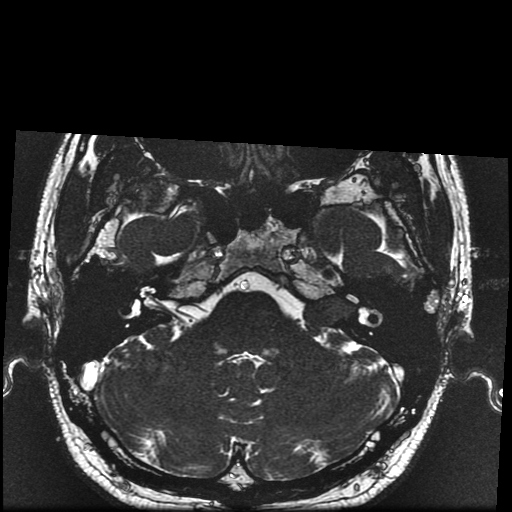
Routine clinical MRI of the inner ear region (axial, 1.5 T), male patient; right side of the patient on the left.
Heavily T2-weighted 3D FIESTA, slice 27 of 56 (counted upward, 0.5 mm apart).
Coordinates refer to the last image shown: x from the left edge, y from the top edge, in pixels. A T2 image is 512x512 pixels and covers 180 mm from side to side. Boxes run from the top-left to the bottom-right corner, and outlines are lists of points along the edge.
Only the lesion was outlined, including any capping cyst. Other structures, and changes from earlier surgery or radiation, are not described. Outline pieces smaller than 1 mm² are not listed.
Acoustic neuroma (vestibular schwannoma) on the left, box left=303, top=296, right=359, bottom=327. On this slice it is 20 mm along its longest axis and 10 mm across. Its signal is lower than that of CSF on this sequence.
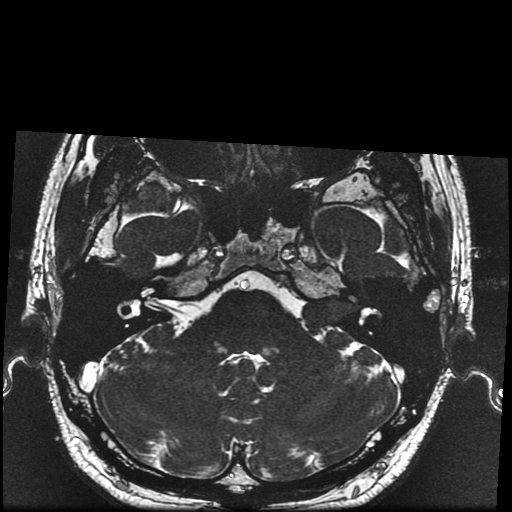
Slice 29 of 56.
The tumor on this image: box left=302, top=300, right=363, bottom=330. On this slice it is 22 mm along its longest axis and 11 mm across.
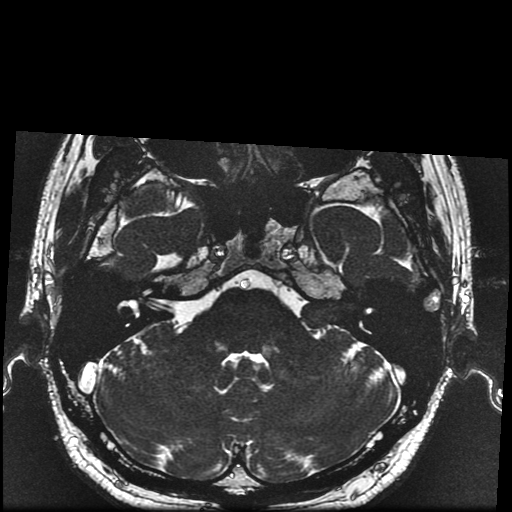
Slice 31 of 56.
The tumor on this image: box left=302, top=298, right=362, bottom=329. On this slice it is 22 mm along its longest axis and 10 mm across.
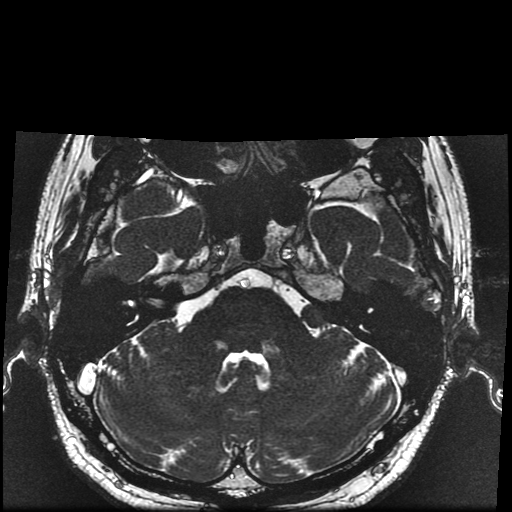
Slice 33 of 56.
The tumor on this image: box left=302, top=305, right=326, bottom=328. On this slice it is 9.7 mm along its longest axis and 8 mm across.
Left acoustic neuroma (vestibular schwannoma), 22 x 11 mm at its widest on T2, 9.5 mm craniocaudally; volume 0.81 cm³.